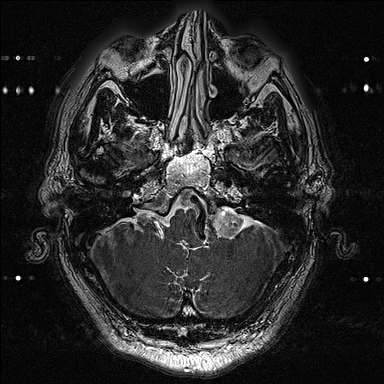
84-year-old male patient. Axial 1.5 T MRI through the skull base and posterior fossa, done to plan Gamma Knife treatment; right side of the patient on the left.
Slice 15 of 40, thin-slice T2-weighted TSE (1.5 mm spacing, numbered from below).
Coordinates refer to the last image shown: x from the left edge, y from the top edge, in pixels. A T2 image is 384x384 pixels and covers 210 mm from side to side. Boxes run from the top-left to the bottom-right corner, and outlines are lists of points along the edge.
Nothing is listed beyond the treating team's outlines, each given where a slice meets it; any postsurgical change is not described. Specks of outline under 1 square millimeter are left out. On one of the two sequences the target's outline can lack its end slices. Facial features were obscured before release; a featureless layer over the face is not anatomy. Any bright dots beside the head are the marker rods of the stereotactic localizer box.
Left acoustic neuroma (vestibular schwannoma): box {"x1": 211, "y1": 209, "x2": 244, "y2": 238}. Longest in-plane diameter 18 mm, perpendicular width 16 mm.
This level passes through the lower part of a left acoustic neuroma (vestibular schwannoma) that spans 30 mm from bottom to top.